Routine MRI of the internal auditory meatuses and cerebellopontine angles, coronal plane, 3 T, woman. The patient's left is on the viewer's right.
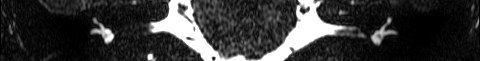
Slice 37 of 75, thin-slice T2-weighted (0.3 mm spacing, numbered from anterior to posterior).
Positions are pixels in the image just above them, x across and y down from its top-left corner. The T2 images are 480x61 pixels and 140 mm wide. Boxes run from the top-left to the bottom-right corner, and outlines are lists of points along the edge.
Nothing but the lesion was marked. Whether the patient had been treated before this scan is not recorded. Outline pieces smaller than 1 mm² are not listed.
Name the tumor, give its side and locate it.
Vestibular schwannoma on the right, outline (x=122, y=26), (x=122, y=28), (x=124, y=28), (x=127, y=31), (x=125, y=36), (x=143, y=36), (x=145, y=33), (x=149, y=32), (x=150, y=24), (x=149, y=23), (x=144, y=23), (x=144, y=22), (x=139, y=22), (x=139, y=23), (x=132, y=22), (x=129, y=25), (x=123, y=25). It measures 8.2 x 4.4 mm on this slice (longest diameter and the width at right angles to it).
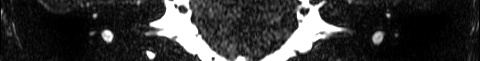
Slice 41 of 75.
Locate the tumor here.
The tumor on this image: box x1=131, y1=22, x2=151, y2=36. It measures 6.2 x 5 mm on this slice (longest diameter and the width at right angles to it).
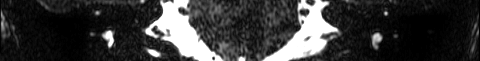
Slice 45 of 75.
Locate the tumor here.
The tumor on this image: box x1=136, y1=26, x2=147, y2=36. It measures 4.1 x 3.1 mm on this slice (longest diameter and the width at right angles to it).
These levels pass through the back part of the tumor, which measures 7.6 mm from front to back in all.